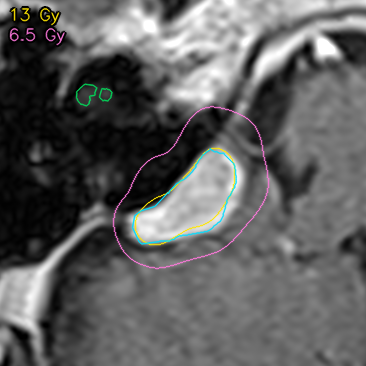
Gamma Knife treatment plan for a 62-year-old woman, shown on enlarged axial MRI (50 mm across). The patient's right is on the left of the image.
Lower level, post-gadolinium T1-weighted.
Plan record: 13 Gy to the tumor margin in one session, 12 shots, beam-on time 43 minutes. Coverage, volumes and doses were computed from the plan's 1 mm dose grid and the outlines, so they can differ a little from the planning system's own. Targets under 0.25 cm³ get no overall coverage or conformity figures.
A right acoustic neuroma (vestibular schwannoma) is outlined in cyan. The prescription dose of 13 Gy is drawn in yellow and the 6.5 Gy isodose in pink. The green line outlines the right cochlea. The prescription line covers about 93% of the target on this slice. The cochlea lies outside the 6.5 Gy line on this slice.
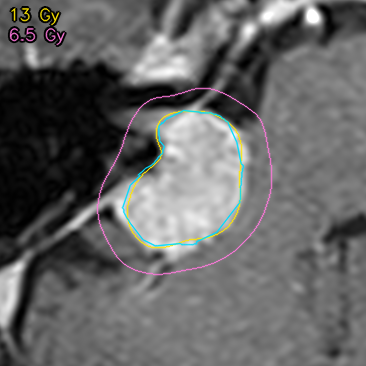
Post-gadolinium T1-weighted, largest cross-section of the target.
The prescription line covers about 98% of the target on this slice.
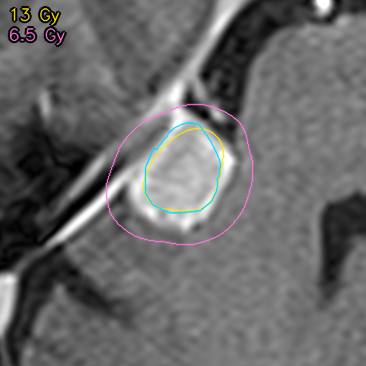
Upper level, post-gadolinium T1-weighted.
The prescription line covers about 92% of the target on this slice.
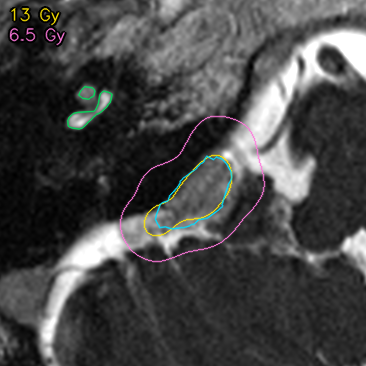
High-resolution T2-weighted (CISS), level of the cochlea.
The prescription line covers about 94% of the target on this slice. The cochlea lies outside the 6.5 Gy line on this slice.
The 13 Gy line is the 53% isodose (maximum about 25 Gy). It encloses 2.4 cm³ and covers about 94% of the 2.4 cm³ target, with selectivity near 0.92, a Paddick index near 0.86 and a gradient index near 2.7.
Over all its slices, the cochlea receives a mean dose of about 2.2 Gy and a maximum of about 2.7 Gy.